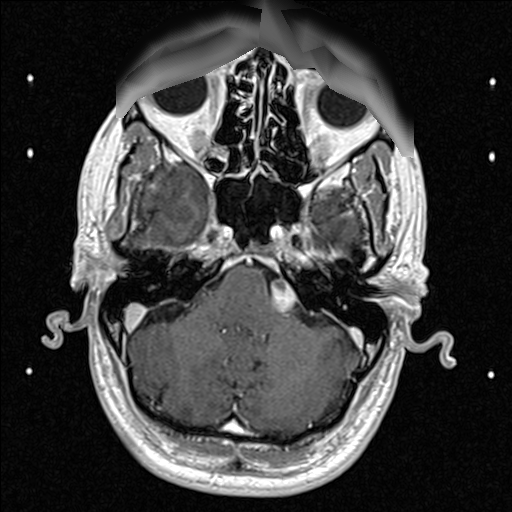
Stereotactic planning MRI (1.5 T), axial, 62-year-old man. Standard radiological display.
Post-gadolinium T1-weighted image, slice 39/120 from the bottom; slice spacing 1.5 mm.
FINDINGS:
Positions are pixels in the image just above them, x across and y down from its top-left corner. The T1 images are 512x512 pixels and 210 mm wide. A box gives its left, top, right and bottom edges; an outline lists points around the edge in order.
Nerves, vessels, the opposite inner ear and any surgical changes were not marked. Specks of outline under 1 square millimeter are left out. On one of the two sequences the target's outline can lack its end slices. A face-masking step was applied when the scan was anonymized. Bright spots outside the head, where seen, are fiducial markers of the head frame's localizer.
There is a left-sided vestibular schwannoma, outline [276,279], [283,279], [287,282], [297,296], [292,309], [285,313], [281,313], [274,307], [272,302], [271,283]. Longest in-plane diameter 14 mm, perpendicular width 10 mm. Enhancement is heterogeneous, with some poorly enhancing parts.
IMPRESSION:
This level passes through the lower part of a left vestibular schwannoma that spans 20 mm from bottom to top.